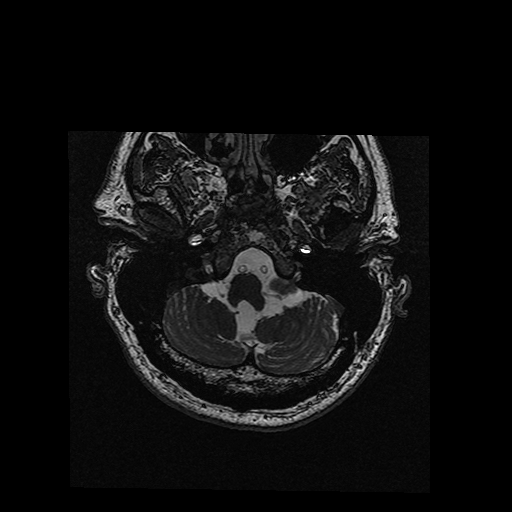
Routine clinical MRI of the inner ear region (axial, 1.5 T), male patient; right side of the patient on the left.
Heavily T2-weighted 3D FIESTA, slice 31 of 144 (counted upward, 0.4 mm apart).
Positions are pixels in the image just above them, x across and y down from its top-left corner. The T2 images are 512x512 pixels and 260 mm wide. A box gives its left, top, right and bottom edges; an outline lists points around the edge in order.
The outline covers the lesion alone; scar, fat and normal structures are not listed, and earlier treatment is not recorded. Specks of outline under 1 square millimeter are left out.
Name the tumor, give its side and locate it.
Left acoustic neuroma (vestibular schwannoma): box (x1=271 y1=278 x2=297 y2=296). Longest in-plane diameter 14 mm, perpendicular width 10 mm. It is darker than the cerebrospinal fluid.
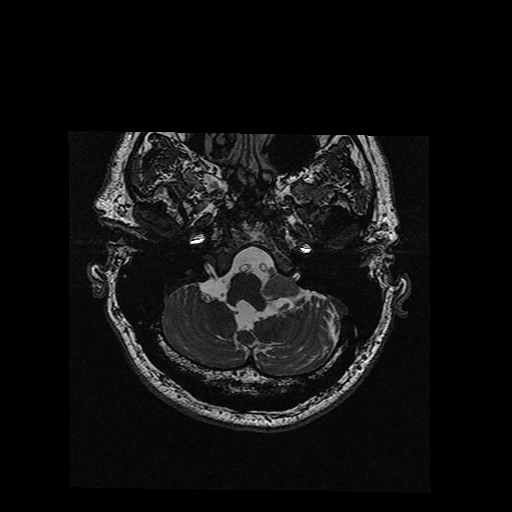
Slice 34 of 144, 1.2 mm higher.
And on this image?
Schwannoma, box (x1=264 y1=267 x2=299 y2=300). Longest in-plane diameter 20 mm, perpendicular width 16 mm. Its signal is lower than that of CSF on this sequence.
These levels pass through the lower part of a left acoustic neuroma (vestibular schwannoma) that spans 32 mm from bottom to top.